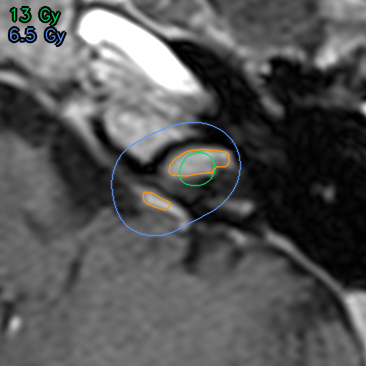
Gamma Knife treatment plan for a 54-year-old man, shown on enlarged axial MRI (50 mm across). The patient's right is on the left of the image.
Contrast-enhanced T1-weighted, lower part of the target.
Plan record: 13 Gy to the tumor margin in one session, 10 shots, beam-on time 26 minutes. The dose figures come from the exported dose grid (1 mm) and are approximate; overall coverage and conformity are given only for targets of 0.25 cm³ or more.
The orange line is the outline of the target, a left acoustic neuroma (vestibular schwannoma). The green line is the prescription isodose, 13 Gy, and the blue line is half of it, 6.5 Gy. The prescription line covers about 45% of the target on this slice.
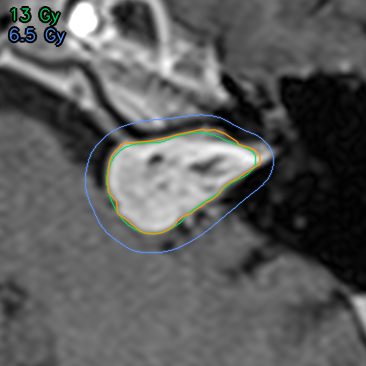
Contrast-enhanced T1-weighted, largest cross-section of the target.
The prescription line covers about 95% of the target on this slice.
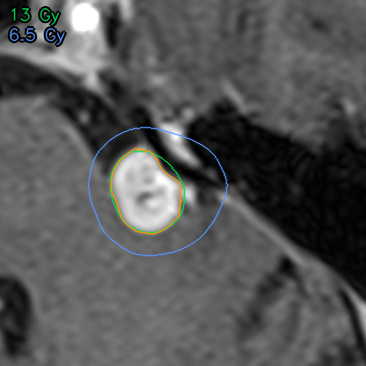
Contrast-enhanced T1-weighted, upper part of the target.
The prescription line encloses essentially the whole target on this slice.
The 13 Gy line is the 46% isodose (maximum about 28 Gy). It encloses 1.4 cm³ and covers about 94% of the 1.4 cm³ target, with selectivity near 0.91, a Paddick index near 0.85 and a gradient index near 2.7.